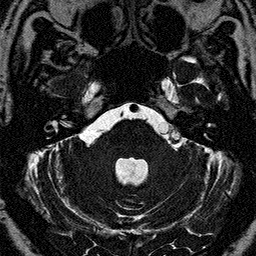
Axial 1 T MRI through the temporal bones and posterior fossa of a male patient; standard radiological display.
T2-weighted image, slice 16/30 from the bottom; slice spacing 0.7 mm.
FINDINGS:
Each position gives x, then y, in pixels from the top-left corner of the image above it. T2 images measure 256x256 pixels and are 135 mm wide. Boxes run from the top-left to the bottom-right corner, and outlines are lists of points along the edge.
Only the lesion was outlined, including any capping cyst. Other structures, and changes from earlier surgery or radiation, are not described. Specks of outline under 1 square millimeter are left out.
There is a left-sided acoustic neuroma (vestibular schwannoma), outline (161,121), (161,123), (158,126), (160,134), (167,134), (169,143), (171,143), (171,145), (180,143), (181,136), (179,130), (166,120). On this slice it is 15 mm along its longest axis and 8.9 mm across.
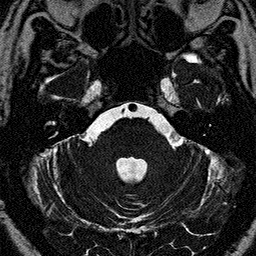
Slice 18 of 30.
Tumor: 2 parts, outline (158,125), (159,126), (159,131), (161,133), (166,134), (168,132), (171,132), (171,127), (169,124), (162,123), (162,124); box (x1=172 y1=132 x2=180 y2=142).
Summary:
These levels pass through the upper part of a left acoustic neuroma (vestibular schwannoma) that spans 8.4 mm from bottom to top.